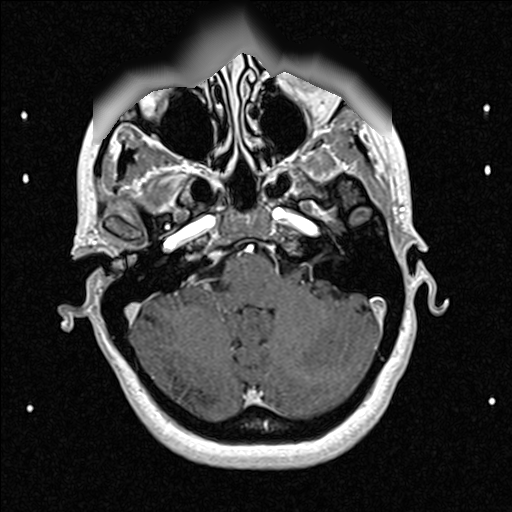
Axial MRI of the head at 1.5 T in a 48-year-old woman, acquired for Gamma Knife radiosurgery planning. The patient's right is on the left of the image.
Contrast-enhanced T1-weighted image, slice 35/160 from the bottom; slice spacing 1 mm.
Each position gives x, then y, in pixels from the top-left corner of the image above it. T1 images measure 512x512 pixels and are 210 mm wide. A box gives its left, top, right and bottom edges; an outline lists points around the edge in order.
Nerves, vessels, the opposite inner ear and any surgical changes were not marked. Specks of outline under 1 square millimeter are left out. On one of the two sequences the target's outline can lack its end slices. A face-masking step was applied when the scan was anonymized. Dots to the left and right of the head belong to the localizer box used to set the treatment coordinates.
There is a right-sided acoustic neuroma (vestibular schwannoma), box [188, 275, 195, 282]. It measures 3.7 x 2.4 mm on this slice (longest diameter and the width at right angles to it). It is bright after contrast. This is the lowest slice with a tumor outline.
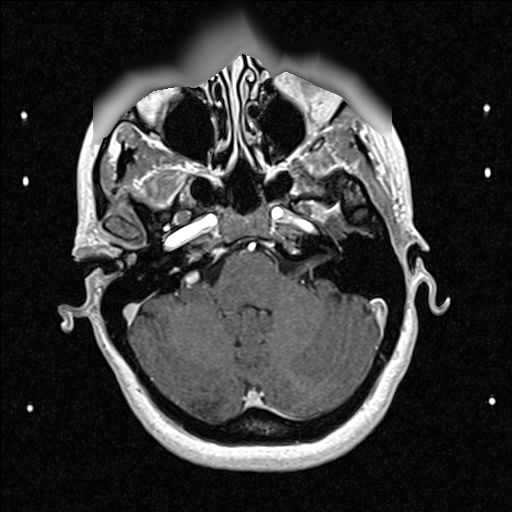
Slice 36 of 160, contrast-enhanced T1-weighted.
The tumor on this image: box [185, 271, 199, 285]. It measures 6.5 x 4.6 mm on this slice (longest diameter and the width at right angles to it). The lesion enhances.
The right cochlea: 2 parts, box [164, 255, 169, 263]; box [154, 263, 160, 268].
These levels pass through the lower part of the tumor, which is 9 mm tall in all.
At their closest over all slices, the outlines of the tumor and the cochlea are 1.7 mm apart.